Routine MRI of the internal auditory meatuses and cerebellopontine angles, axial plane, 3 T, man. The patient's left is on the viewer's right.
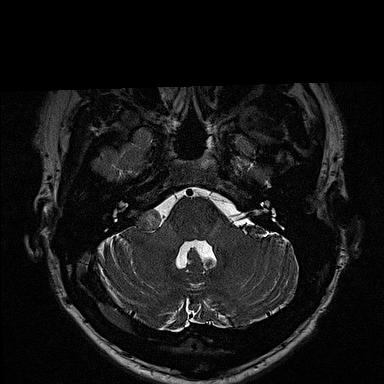
Slice 29 of 72, heavily T2-weighted (0.5 mm spacing, numbered from below).
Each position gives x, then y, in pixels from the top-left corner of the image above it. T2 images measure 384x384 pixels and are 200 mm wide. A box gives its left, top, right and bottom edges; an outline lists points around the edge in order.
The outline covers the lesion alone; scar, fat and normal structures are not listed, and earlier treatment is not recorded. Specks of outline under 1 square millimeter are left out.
There is a right-sided vestibular schwannoma, outline (161, 223), (161, 216), (155, 209), (150, 209), (142, 215), (138, 215), (138, 211), (130, 210), (130, 213), (127, 215), (127, 217), (129, 218), (137, 217), (136, 224), (138, 229), (141, 231), (154, 231), (157, 228), (159, 228). On this slice it is 18 mm along its longest axis and 13 mm across. Its signal is lower than that of CSF on this sequence.
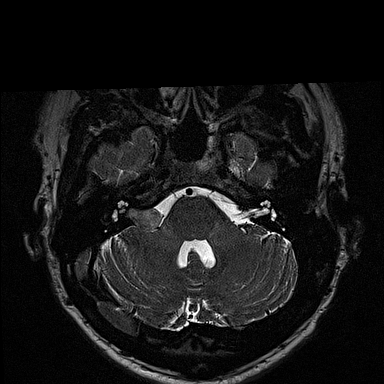
Slice 31 of 72.
Schwannoma, outline (157, 209), (152, 208), (150, 210), (145, 210), (145, 211), (138, 211), (135, 209), (129, 209), (127, 213), (128, 213), (128, 217), (134, 223), (134, 226), (136, 226), (141, 232), (149, 233), (149, 232), (155, 231), (160, 225), (162, 216). On this slice it is 18 mm along its longest axis and 14 mm across.
These levels pass through the middle part of a right vestibular schwannoma that spans 12 mm from bottom to top.